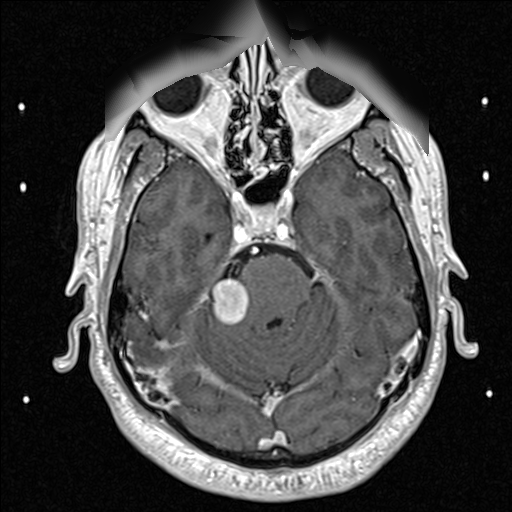
51-year-old man. Axial 1.5 T MRI through the skull base and posterior fossa, done to plan Gamma Knife treatment; right side of the patient on the left.
Contrast-enhanced T1-weighted 3D gradient-echo image, slice 43/120 from the bottom; slice spacing 1.5 mm.
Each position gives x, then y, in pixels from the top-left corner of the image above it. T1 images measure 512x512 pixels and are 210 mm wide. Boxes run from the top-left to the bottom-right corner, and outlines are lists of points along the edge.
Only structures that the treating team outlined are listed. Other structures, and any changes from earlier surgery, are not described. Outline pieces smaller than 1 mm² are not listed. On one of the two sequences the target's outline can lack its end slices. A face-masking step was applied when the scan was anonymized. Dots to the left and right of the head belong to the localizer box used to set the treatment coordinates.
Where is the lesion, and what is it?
There is a right-sided acoustic neuroma (vestibular schwannoma), outline [226, 280], [238, 281], [244, 287], [248, 297], [248, 305], [244, 317], [238, 322], [232, 324], [221, 321], [216, 316], [214, 307], [214, 288], [220, 282]. Longest in-plane diameter 18 mm, perpendicular width 14 mm. It enhances strongly and fairly evenly.
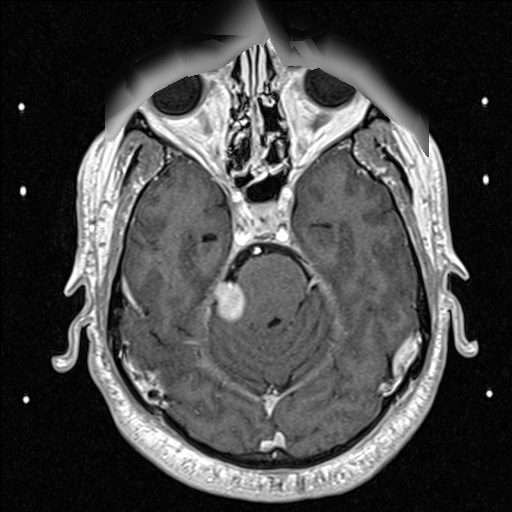
Slice 44 of 120, contrast-enhanced T1-weighted 3D gradient-echo.
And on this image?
Schwannoma, outline [222, 286], [236, 285], [241, 289], [244, 298], [244, 306], [241, 315], [237, 318], [234, 320], [228, 319], [220, 314], [216, 293]. Longest in-plane diameter 15 mm, perpendicular width 12 mm. The lesion enhances fairly homogeneously.
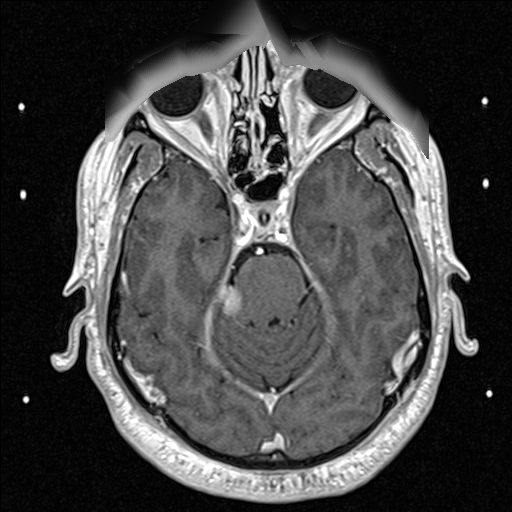
Slice 45 of 120, contrast-enhanced T1-weighted 3D gradient-echo.
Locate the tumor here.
Schwannoma, outline [229, 314], [227, 314], [225, 312], [225, 297], [226, 294], [230, 291], [234, 290], [237, 290], [241, 297], [239, 309], [236, 312]. Longest in-plane diameter 10 mm, perpendicular width 7.4 mm. It enhances and is brighter than brain. This slice clips the upper edge of the tumor.
These levels pass through the upper part of a right acoustic neuroma (vestibular schwannoma) that spans 24 mm from bottom to top.